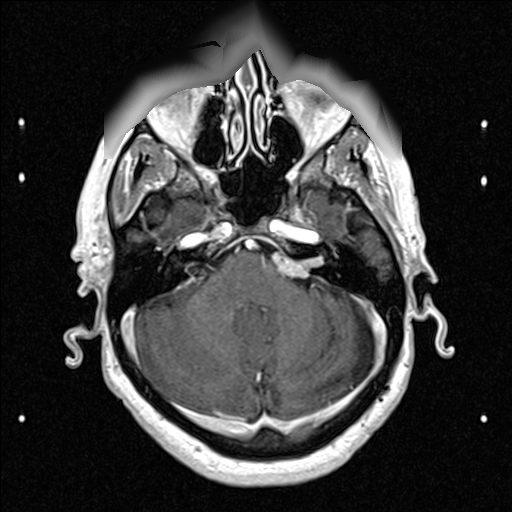
Stereotactic planning MRI (1.5 T), axial, 62-year-old female patient. Standard radiological display.
T1-weighted with contrast, slice 38 of 120 (counted upward, 1.5 mm apart).
FINDINGS:
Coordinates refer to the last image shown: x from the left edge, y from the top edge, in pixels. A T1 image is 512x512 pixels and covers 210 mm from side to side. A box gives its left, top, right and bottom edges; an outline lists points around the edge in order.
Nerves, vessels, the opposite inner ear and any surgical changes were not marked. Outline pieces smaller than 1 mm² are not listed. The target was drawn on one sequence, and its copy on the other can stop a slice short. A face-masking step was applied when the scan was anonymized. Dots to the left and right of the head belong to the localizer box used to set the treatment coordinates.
Left vestibular schwannoma: outline (x=272, y=257), (x=275, y=252), (x=278, y=252), (x=283, y=253), (x=288, y=258), (x=296, y=262), (x=320, y=256), (x=323, y=257), (x=324, y=262), (x=322, y=265), (x=311, y=268), (x=308, y=277), (x=293, y=277), (x=279, y=272), (x=277, y=266), (x=273, y=260). Longest in-plane diameter 21 mm, perpendicular width 9.8 mm. It enhances and is brighter than brain.
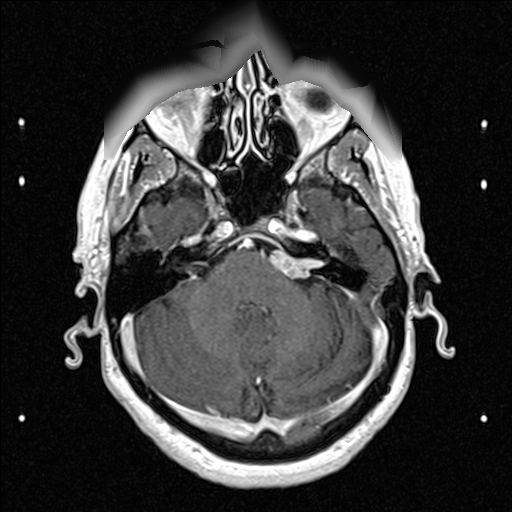
Next slice up, T1-weighted with contrast (39 of 120).
The tumor on this image: outline (x=324, y=265), (x=319, y=267), (x=309, y=270), (x=309, y=276), (x=307, y=278), (x=290, y=278), (x=276, y=269), (x=269, y=260), (x=270, y=255), (x=274, y=251), (x=281, y=250), (x=296, y=259), (x=306, y=259), (x=321, y=261), (x=324, y=263). Longest in-plane diameter 23 mm, perpendicular width 11 mm.
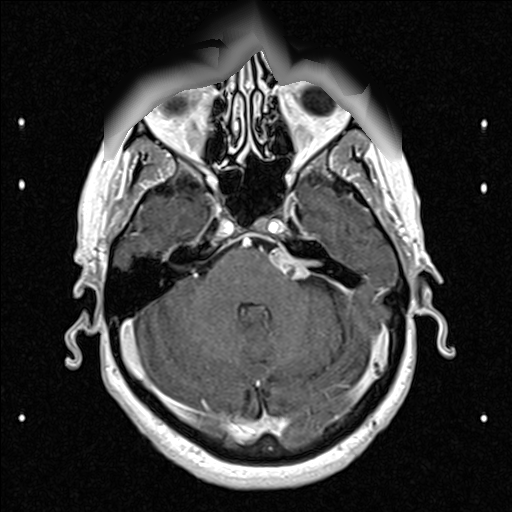
Next slice up, T1-weighted with contrast (40 of 120).
The tumor on this image: outline (x=268, y=258), (x=272, y=250), (x=280, y=248), (x=286, y=250), (x=291, y=256), (x=296, y=259), (x=318, y=262), (x=316, y=265), (x=306, y=266), (x=310, y=273), (x=307, y=277), (x=294, y=280), (x=274, y=266). Longest in-plane diameter 20 mm, perpendicular width 13 mm. It enhances and is brighter than brain.
Summary:
Left vestibular schwannoma, 23 x 11 mm at its widest on T1, 15 mm craniocaudally; volume 1.3 cm³.